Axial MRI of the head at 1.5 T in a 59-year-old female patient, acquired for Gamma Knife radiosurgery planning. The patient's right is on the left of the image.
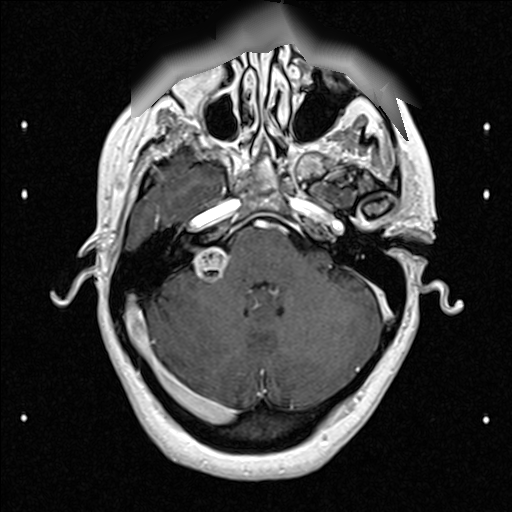
Post-gadolinium T1-weighted, slice 41 of 120 (counted upward, 1.5 mm apart).
Findings:
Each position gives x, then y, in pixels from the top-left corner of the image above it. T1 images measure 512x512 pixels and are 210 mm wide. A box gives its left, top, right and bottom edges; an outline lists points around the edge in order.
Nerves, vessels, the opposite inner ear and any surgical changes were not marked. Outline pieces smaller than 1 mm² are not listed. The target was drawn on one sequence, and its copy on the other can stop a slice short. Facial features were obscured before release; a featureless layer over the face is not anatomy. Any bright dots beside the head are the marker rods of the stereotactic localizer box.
There is a right-sided vestibular schwannoma (acoustic neuroma), outline (210,283), (198,277), (193,263), (196,256), (205,249), (212,247), (217,247), (226,252), (230,261), (220,279). On this slice it is 15 mm along its longest axis and 14 mm across. It enhances unevenly, with darker areas inside.
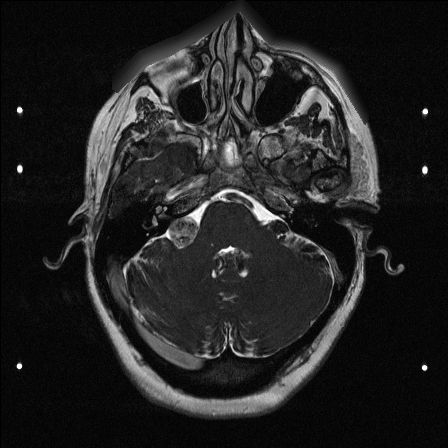
Nearly the same level, CISS, slice 32/80.
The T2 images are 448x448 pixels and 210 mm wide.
The tumor on this image: outline (198,228), (195,239), (192,243), (184,247), (177,244), (172,241), (168,229), (172,223), (178,219), (184,217), (190,217), (197,223). On this slice it is 14 mm along its longest axis and 13 mm across. Its signal is lower than that of CSF on this sequence.
Impression:
This level passes through the lower part of the tumor, which is 16 mm tall in all.